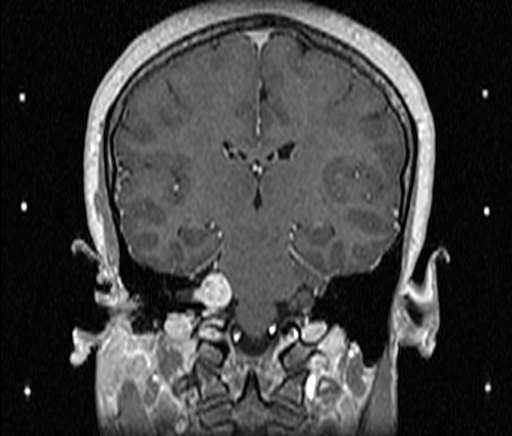
Coronal reformats of a 1.5 T MRI of the head in a 38-year-old female patient, acquired in the axial plane for Gamma Knife radiosurgery planning. The head is up and the patient's right is on the left of the image.
Coronal view 1/3 (anterior first), post-gadolinium T1-weighted.
Findings:
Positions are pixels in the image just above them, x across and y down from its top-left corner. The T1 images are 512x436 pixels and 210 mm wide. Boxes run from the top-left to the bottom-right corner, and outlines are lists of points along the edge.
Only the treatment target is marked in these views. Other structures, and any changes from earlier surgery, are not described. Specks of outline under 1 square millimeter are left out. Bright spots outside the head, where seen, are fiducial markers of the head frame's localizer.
Right vestibular schwannoma: box {"left": 193, "top": 273, "right": 231, "bottom": 309}. It measures 16 mm from side to side and 15 mm from top to bottom in this plane. It enhances strongly and fairly evenly.
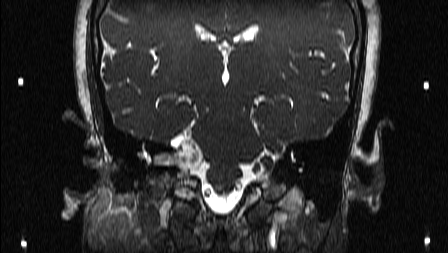
The same plane, heavily T2-weighted 3D CISS.
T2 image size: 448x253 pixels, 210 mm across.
The tumor on this image: box {"left": 169, "top": 140, "right": 202, "bottom": 171}. It measures 15 mm from side to side and 15 mm from top to bottom in this plane.
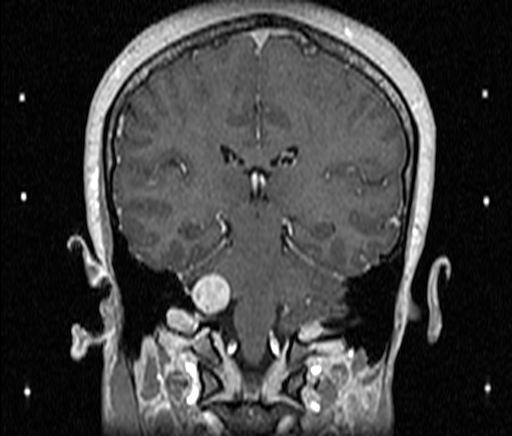
Coronal view 2/3 (anterior first), post-gadolinium T1-weighted.
The tumor on this image: box {"left": 191, "top": 273, "right": 230, "bottom": 313}. It measures 16 mm from side to side and 16 mm from top to bottom in this plane. It enhances strongly and fairly evenly.
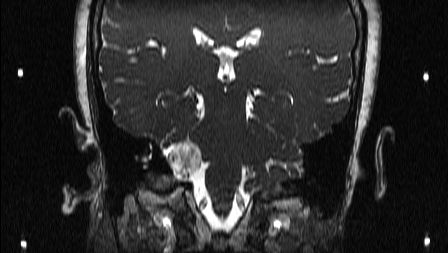
The same plane, heavily T2-weighted 3D CISS.
The tumor on this image: box {"left": 167, "top": 140, "right": 201, "bottom": 175}. It measures 16 mm from side to side and 16 mm from top to bottom in this plane.
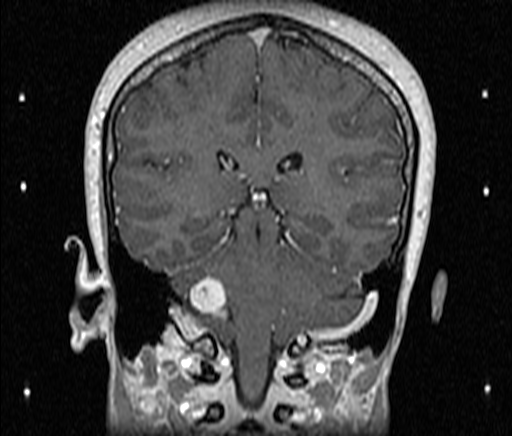
Coronal view 3/3 (anterior first), post-gadolinium T1-weighted.
The tumor on this image: box {"left": 190, "top": 277, "right": 226, "bottom": 313}. It measures 15 mm from side to side and 15 mm from top to bottom in this plane. It is bright after contrast.
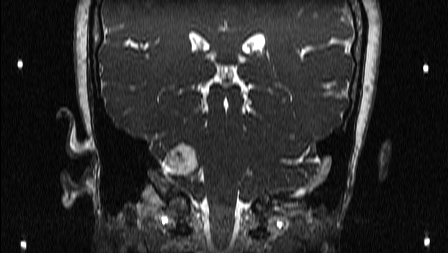
The same plane, heavily T2-weighted 3D CISS.
The tumor on this image: box {"left": 166, "top": 143, "right": 198, "bottom": 175}. It measures 15 mm from side to side and 15 mm from top to bottom in this plane.
Summary:
From the outlines on all axial T1 slices, the tumor spans 17 mm from side to side, 18 mm from front to back and 16 mm from bottom to top; its volume is 2.5 cm³.